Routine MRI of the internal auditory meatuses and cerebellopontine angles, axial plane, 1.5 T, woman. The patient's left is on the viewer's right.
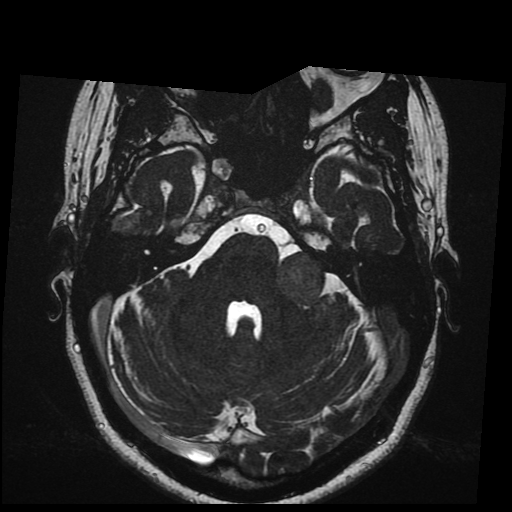
Heavily T2-weighted 3D FIESTA, slice 45 of 68 (counted upward, 0.5 mm apart).
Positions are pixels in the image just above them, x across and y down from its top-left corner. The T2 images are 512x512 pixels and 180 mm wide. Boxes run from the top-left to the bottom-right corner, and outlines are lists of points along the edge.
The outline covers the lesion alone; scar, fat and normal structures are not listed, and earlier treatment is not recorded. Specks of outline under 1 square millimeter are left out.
Left vestibular schwannoma (acoustic neuroma): outline (297, 252), (282, 260), (277, 270), (277, 284), (281, 292), (296, 303), (310, 305), (319, 298), (323, 291), (325, 271), (323, 270), (323, 265), (317, 260), (313, 260), (306, 252). On this slice it is 19 mm along its longest axis and 17 mm across. Its signal is lower than that of CSF on this sequence.
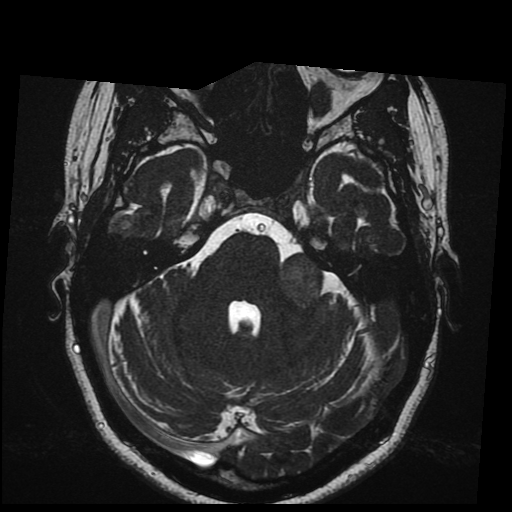
1 mm higher: slice 47/68.
Tumor: outline (297, 252), (285, 258), (281, 263), (281, 286), (291, 303), (297, 307), (308, 308), (317, 302), (317, 298), (321, 293), (323, 273), (303, 253). On this slice it is 20 mm along its longest axis and 15 mm across.
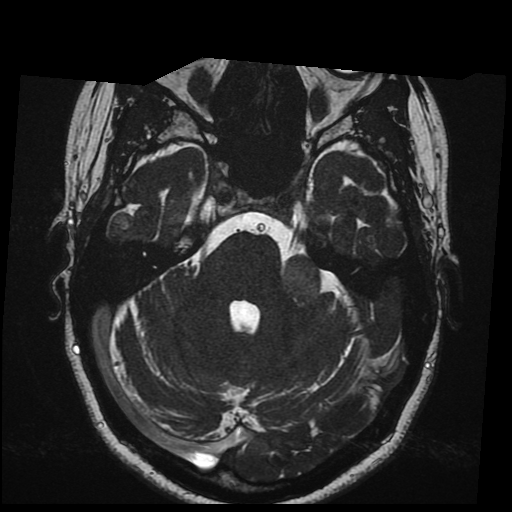
1 mm higher: slice 49/68.
Tumor: outline (293, 255), (285, 265), (285, 291), (297, 306), (311, 307), (317, 302), (320, 294), (321, 278), (318, 267), (305, 256). On this slice it is 19 mm along its longest axis and 14 mm across.
These levels pass through the upper part of the tumor, which is 20 mm tall in all.